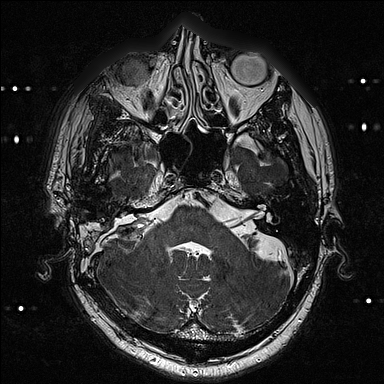
Stereotactic planning MRI (1.5 T), axial, 57-year-old man. Standard radiological display.
High-resolution T2-weighted, slice 21 of 40 (counted upward, 1.5 mm apart).
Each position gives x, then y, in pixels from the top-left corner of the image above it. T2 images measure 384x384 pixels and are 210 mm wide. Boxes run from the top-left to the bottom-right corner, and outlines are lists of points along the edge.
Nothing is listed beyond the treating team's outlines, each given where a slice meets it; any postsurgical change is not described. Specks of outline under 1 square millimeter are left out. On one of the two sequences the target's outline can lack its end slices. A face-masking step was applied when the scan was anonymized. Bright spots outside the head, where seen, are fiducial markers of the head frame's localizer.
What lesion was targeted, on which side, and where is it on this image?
On the patient's right side there is a vestibular schwannoma: box {"x1": 116, "y1": 217, "x2": 151, "y2": 241}. On this slice it is 20 mm along its longest axis and 10 mm across.
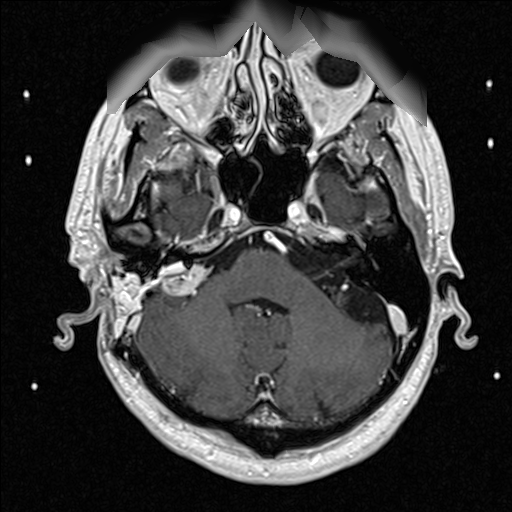
Contrast-enhanced T1-weighted 3D gradient-echo image at about the same level (slice 30 of 120).
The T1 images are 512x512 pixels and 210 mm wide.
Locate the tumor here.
Schwannoma, box {"x1": 160, "y1": 265, "x2": 206, "y2": 297}. On this slice it is 20 mm along its longest axis and 11 mm across. The lesion enhances.
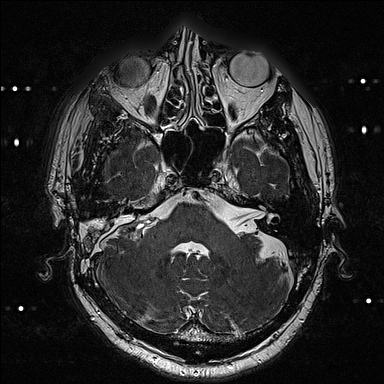
High-resolution T2-weighted, one slice higher (22/40).
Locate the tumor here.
Schwannoma, box {"x1": 118, "y1": 218, "x2": 150, "y2": 240}. On this slice it is 19 mm along its longest axis and 9.7 mm across.
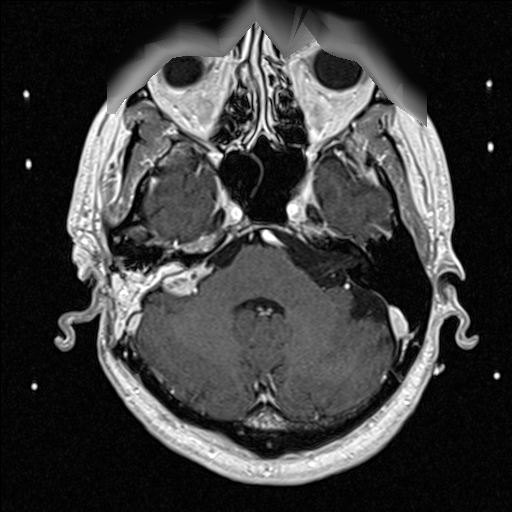
Contrast-enhanced T1-weighted 3D gradient-echo image at about the same level (slice 31 of 120).
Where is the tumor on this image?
Schwannoma, box {"x1": 162, "y1": 265, "x2": 208, "y2": 297}. On this slice it is 20 mm along its longest axis and 9.9 mm across. It enhances and is brighter than brain.
The tumor is at its widest on T1 slice 31: 20 x 9.9 mm. Over all slices it is 10 mm tall, with a volume of 1.0 cm³.